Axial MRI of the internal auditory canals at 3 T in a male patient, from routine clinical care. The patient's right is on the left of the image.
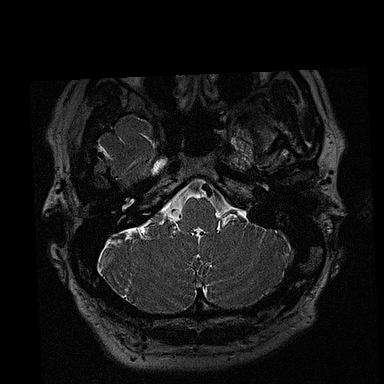
Slice 19 of 60, high-resolution T2-weighted (SPACE) (0.5 mm spacing, numbered from below).
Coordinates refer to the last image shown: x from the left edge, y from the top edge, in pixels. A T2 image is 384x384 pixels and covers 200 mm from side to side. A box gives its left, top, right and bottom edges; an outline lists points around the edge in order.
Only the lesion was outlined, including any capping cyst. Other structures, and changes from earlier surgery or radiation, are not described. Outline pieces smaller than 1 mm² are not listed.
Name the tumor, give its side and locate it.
There is a right-sided vestibular schwannoma (acoustic neuroma), box (x1=151 y1=214 x2=162 y2=223). Longest in-plane diameter 6.4 mm, perpendicular width 4.8 mm.
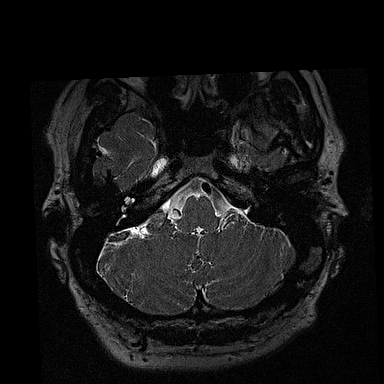
Slice 21 of 60.
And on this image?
Schwannoma, 2 parts, outline (162,211), (158,210), (152,216), (149,217), (149,219), (151,220), (151,223), (149,224), (150,229), (158,229), (161,226), (161,224), (163,223), (164,214); box (x1=131 y1=205 x2=142 y2=210). Compared with the bright fluid it appears gray.
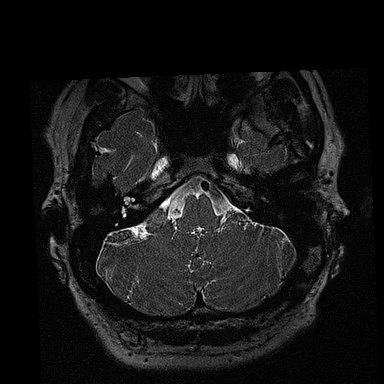
Slice 23 of 60.
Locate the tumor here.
Schwannoma, 2 parts, outline (161,208), (156,209), (151,214), (149,214), (148,217), (144,221), (144,223), (146,224), (146,230), (150,233), (157,232), (157,231), (161,230), (165,225), (167,225), (169,223), (169,218), (166,216), (165,212); box (x1=132 y1=204 x2=145 y2=210).
These levels pass through the lower part of a right vestibular schwannoma (acoustic neuroma) that spans 16 mm from bottom to top.